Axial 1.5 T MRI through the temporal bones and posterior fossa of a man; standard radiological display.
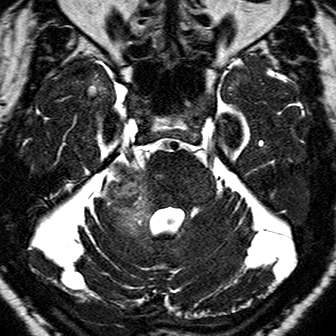
T2-weighted 3D DRIVE, slice 33 of 40 (counted upward, 0.7 mm apart).
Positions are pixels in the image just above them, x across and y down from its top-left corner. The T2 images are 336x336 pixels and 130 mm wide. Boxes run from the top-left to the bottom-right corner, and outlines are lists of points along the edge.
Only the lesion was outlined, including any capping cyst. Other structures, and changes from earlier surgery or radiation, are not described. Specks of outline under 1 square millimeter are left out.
Vestibular schwannoma on the right, outline (x=117, y=161), (x=110, y=165), (x=110, y=172), (x=117, y=178), (x=117, y=180), (x=109, y=183), (x=106, y=197), (x=110, y=201), (x=120, y=203), (x=124, y=207), (x=127, y=207), (x=133, y=204), (x=137, y=199), (x=139, y=176), (x=132, y=167), (x=121, y=161). It measures 18 x 14 mm on this slice (longest diameter and the width at right angles to it). It is darker than the cerebrospinal fluid.
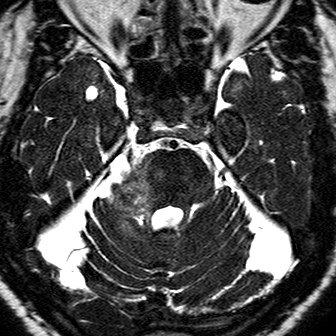
Slice 35 of 40, 1.4 mm higher.
Schwannoma, outline (x=125, y=170), (x=124, y=172), (x=122, y=172), (x=123, y=183), (x=122, y=184), (x=118, y=183), (x=111, y=184), (x=112, y=199), (x=116, y=201), (x=121, y=207), (x=130, y=208), (x=139, y=205), (x=139, y=202), (x=143, y=199), (x=143, y=191), (x=140, y=188), (x=139, y=179), (x=137, y=177), (x=134, y=177), (x=131, y=171). It measures 15 x 12 mm on this slice (longest diameter and the width at right angles to it). Its signal is lower than that of CSF on this sequence.
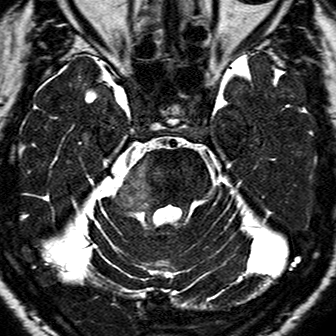
Slice 37 of 40, 1.4 mm higher.
Schwannoma, outline (x=125, y=180), (x=125, y=182), (x=122, y=184), (x=120, y=190), (x=122, y=191), (x=122, y=193), (x=130, y=196), (x=132, y=199), (x=136, y=198), (x=136, y=196), (x=138, y=194), (x=138, y=190), (x=137, y=190), (x=136, y=186), (x=130, y=185), (x=128, y=183), (x=128, y=181). It measures 8.1 x 6 mm on this slice (longest diameter and the width at right angles to it). Its signal is lower than that of CSF on this sequence.
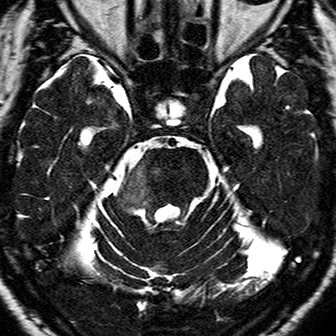
Slice 39 of 40, 1.4 mm higher.
Schwannoma, box x1=122, y1=186, x2=128, y2=192. It measures 3 x 2.7 mm on this slice (longest diameter and the width at right angles to it). The tumor's outline ends on this slice.
These levels pass through the upper part of the tumor, which is 19 mm tall in all.